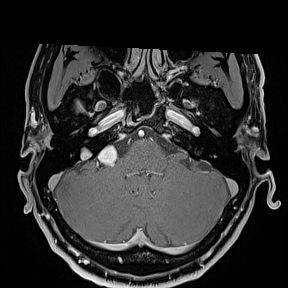
Routine MRI of the internal auditory meatuses and cerebellopontine angles, axial plane, 3 T, male patient. The patient's left is on the viewer's right.
Post-gadolinium T1-weighted image, slice 21/44 from the bottom; slice spacing 1 mm.
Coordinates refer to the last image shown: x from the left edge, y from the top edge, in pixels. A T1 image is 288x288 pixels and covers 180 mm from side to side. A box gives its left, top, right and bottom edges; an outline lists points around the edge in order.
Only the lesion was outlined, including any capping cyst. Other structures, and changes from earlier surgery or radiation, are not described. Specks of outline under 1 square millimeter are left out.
On the patient's right side there is a vestibular schwannoma: box [98, 145, 118, 166]. On this slice it is 14 mm along its longest axis and 12 mm across. The lesion enhances.
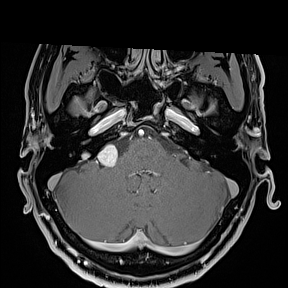
Slice 22 of 44.
The tumor on this image: box [97, 144, 118, 167]. On this slice it is 15 mm along its longest axis and 13 mm across. The lesion enhances fairly homogeneously.
These levels pass through the lower part of the tumor, which is 14 mm tall in all.